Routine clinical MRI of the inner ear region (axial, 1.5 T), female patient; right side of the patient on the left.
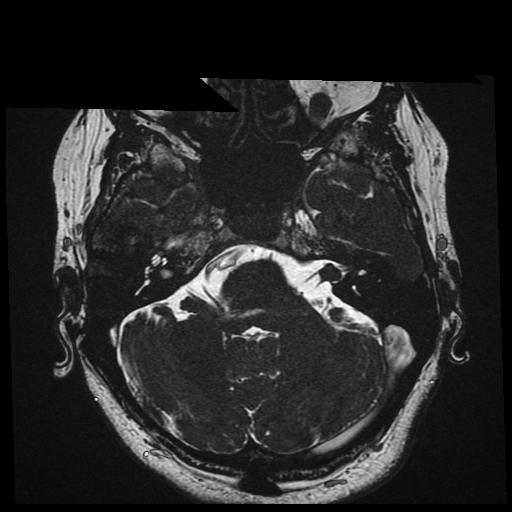
Slice 37 of 64, FIESTA (0.5 mm spacing, numbered from below).
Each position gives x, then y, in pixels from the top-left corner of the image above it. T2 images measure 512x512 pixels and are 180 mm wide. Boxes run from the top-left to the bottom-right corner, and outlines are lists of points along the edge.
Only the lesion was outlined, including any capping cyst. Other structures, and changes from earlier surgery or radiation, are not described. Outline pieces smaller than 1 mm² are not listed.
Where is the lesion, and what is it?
There is a left-sided vestibular schwannoma (acoustic neuroma), box x1=319, y1=264, x2=342, y2=281. Longest in-plane diameter 8.4 mm, perpendicular width 6.3 mm. It is darker than the cerebrospinal fluid.
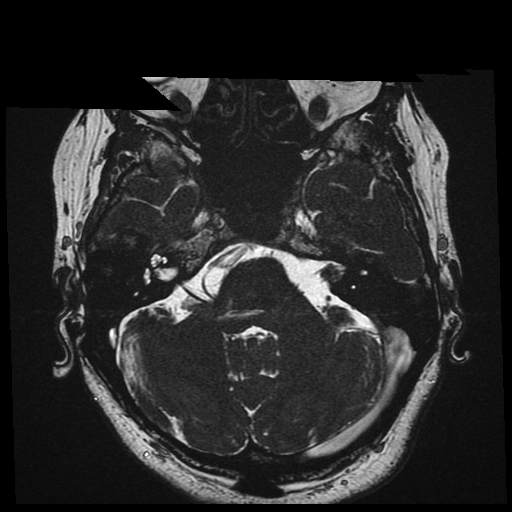
Slice 39 of 64.
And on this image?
Schwannoma, box x1=321, y1=264, x2=339, y2=282. Longest in-plane diameter 6.9 mm, perpendicular width 6.6 mm. Its signal is lower than that of CSF on this sequence.
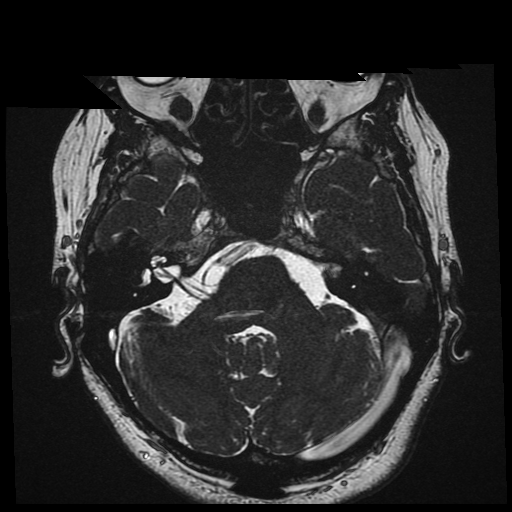
Slice 41 of 64.
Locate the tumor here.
Schwannoma, box x1=322, y1=269, x2=333, y2=279. Longest in-plane diameter 4.9 mm, perpendicular width 3.8 mm.
These levels pass through the upper part of the tumor, which is 7.5 mm tall in all.